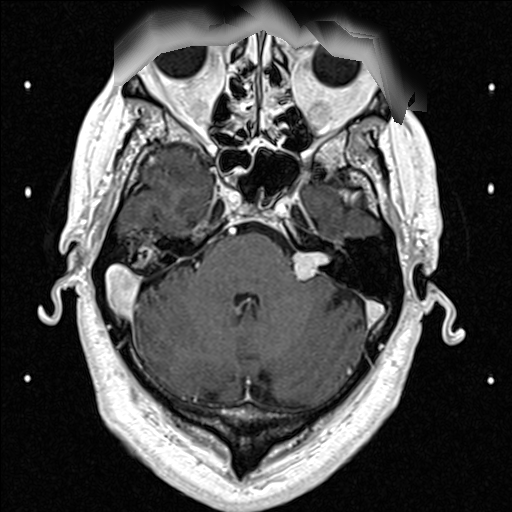
MRI through the posterior fossa, axial plane, 1.5 T. 69-year-old man; planning study for stereotactic radiosurgery. Anterior is up and the patient's left is on the viewer's right.
Post-gadolinium T1-weighted image, slice 38/120 from the bottom; slice spacing 1.5 mm.
Findings:
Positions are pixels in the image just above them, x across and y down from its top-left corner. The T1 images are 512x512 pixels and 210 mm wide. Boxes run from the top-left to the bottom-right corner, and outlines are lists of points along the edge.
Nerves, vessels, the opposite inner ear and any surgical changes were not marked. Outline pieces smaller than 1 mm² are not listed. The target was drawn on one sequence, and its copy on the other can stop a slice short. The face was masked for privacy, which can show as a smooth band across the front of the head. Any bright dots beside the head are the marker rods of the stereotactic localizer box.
There is a left-sided vestibular schwannoma, outline (292,259), (294,255), (298,252), (322,253), (330,258), (328,263), (318,266), (314,276), (305,281), (300,280), (297,277), (293,270), (294,264). On this slice it is 16 mm along its longest axis and 12 mm across. Enhancement is strong and mostly uniform.
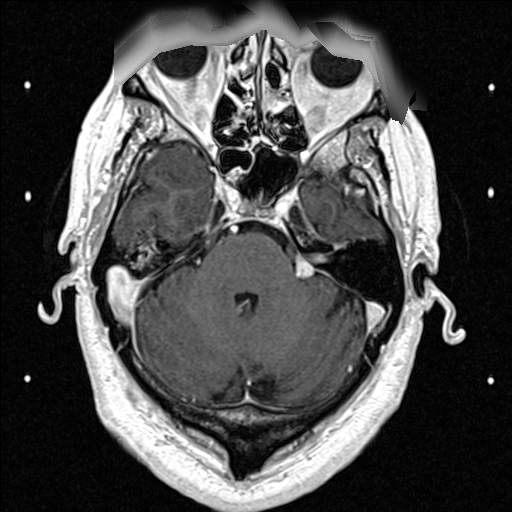
Next slice up, post-gadolinium T1-weighted (39 of 120).
Tumor: 2 parts, outline (311,277), (305,278), (296,277), (295,275), (296,256), (299,253), (314,268), (315,271); box (x1=312 y1=254 x2=326 y2=262).
IMPRESSION:
These levels pass through the middle part of a left vestibular schwannoma that spans 10 mm from bottom to top.